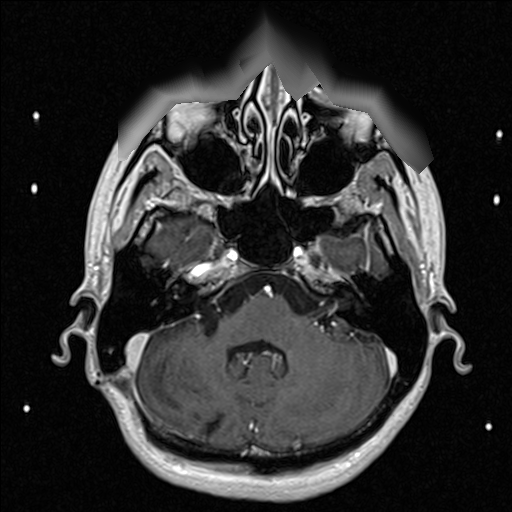
MRI through the posterior fossa, axial plane, 1.5 T. 43-year-old female patient; planning study for stereotactic radiosurgery. Anterior is up and the patient's left is on the viewer's right.
T1-weighted with contrast image, slice 34/120 from the bottom; slice spacing 1.5 mm.
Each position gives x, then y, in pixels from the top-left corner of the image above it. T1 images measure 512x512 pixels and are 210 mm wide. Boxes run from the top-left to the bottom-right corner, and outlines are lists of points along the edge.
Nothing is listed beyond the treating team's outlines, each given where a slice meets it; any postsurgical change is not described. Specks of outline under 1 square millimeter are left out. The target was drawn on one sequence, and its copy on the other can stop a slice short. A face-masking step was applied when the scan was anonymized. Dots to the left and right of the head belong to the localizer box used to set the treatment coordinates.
On the patient's right side there is a vestibular schwannoma (acoustic neuroma): box left=220, top=296, right=224, bottom=299. It measures 1.9 x 1.4 mm on this slice (longest diameter and the width at right angles to it). The tumor's outline begins on this slice and continues upward.
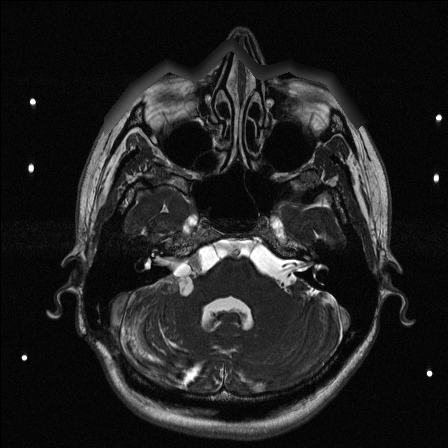
Thin-slice T2-weighted CISS image, slice 26/80 from the bottom; slice spacing 1.5 mm.
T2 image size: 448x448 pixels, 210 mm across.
Schwannoma, box left=189, top=253, right=201, bottom=268. It measures 7 x 5.9 mm on this slice (longest diameter and the width at right angles to it). Its signal is lower than that of CSF on this sequence.
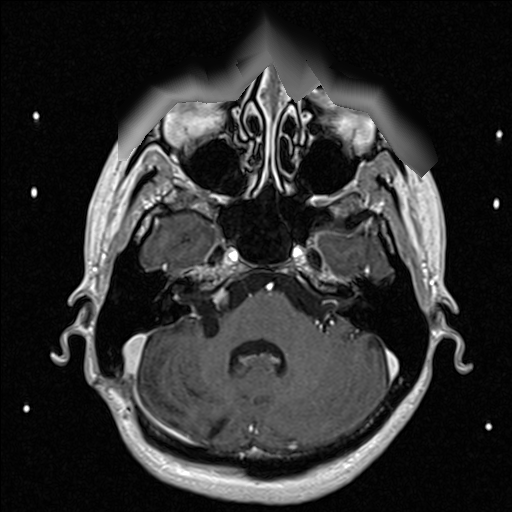
The matching T1-weighted with contrast slice (35 of 120).
Schwannoma, box left=213, top=288, right=229, bottom=307. It measures 7.8 x 6.5 mm on this slice (longest diameter and the width at right angles to it). The enhancement is patchy, and part of the lesion stays darker.
These levels pass through the lower part of the tumor, which is 16 mm tall in all.